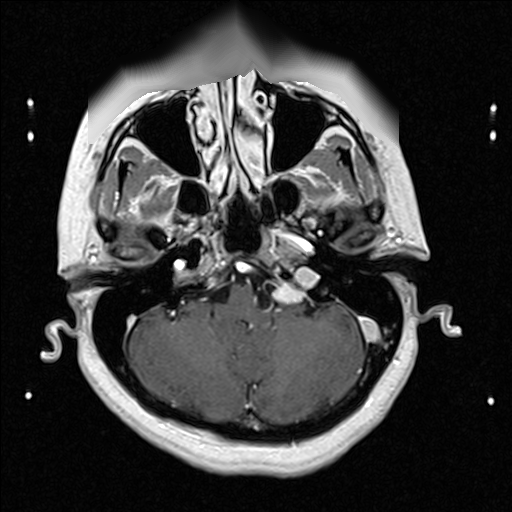
Stereotactic planning MRI (1.5 T), axial, 58-year-old female patient. Standard radiological display.
Contrast-enhanced T1-weighted image, slice 27/120 from the bottom; slice spacing 1.5 mm.
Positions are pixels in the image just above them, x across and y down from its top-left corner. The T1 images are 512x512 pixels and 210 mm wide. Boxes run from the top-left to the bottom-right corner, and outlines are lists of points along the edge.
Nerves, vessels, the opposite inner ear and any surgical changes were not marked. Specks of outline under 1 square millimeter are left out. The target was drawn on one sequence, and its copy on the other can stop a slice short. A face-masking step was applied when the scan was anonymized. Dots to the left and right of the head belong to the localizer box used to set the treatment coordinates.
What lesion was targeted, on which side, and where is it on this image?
Left vestibular schwannoma (acoustic neuroma): outline [321, 276], [313, 288], [306, 290], [302, 302], [283, 303], [273, 298], [272, 296], [276, 289], [293, 278], [295, 272], [301, 267], [308, 267]. Longest in-plane diameter 21 mm, perpendicular width 13 mm. The lesion enhances.
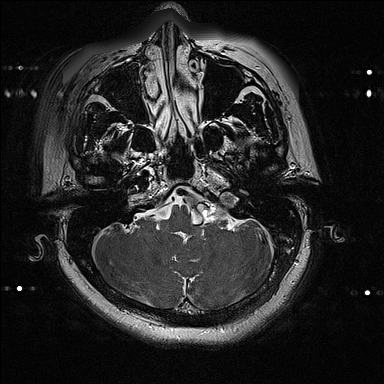
The matching T2-weighted 3D turbo spin-echo slice (14 of 40).
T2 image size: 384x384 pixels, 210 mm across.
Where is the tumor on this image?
Tumor: box left=203, top=191, right=240, bottom=219. Longest in-plane diameter 22 mm, perpendicular width 13 mm.
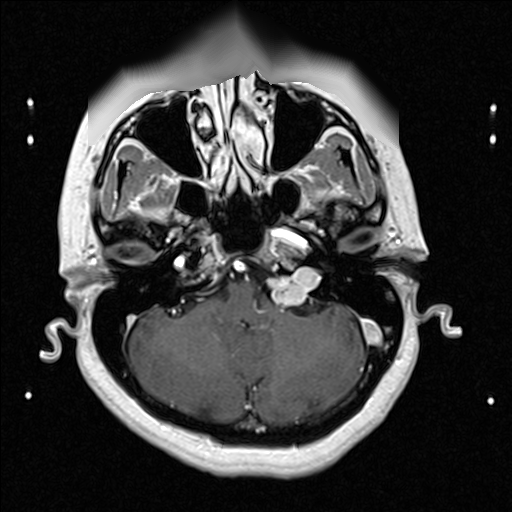
Contrast-enhanced T1-weighted, one slice higher (28/120).
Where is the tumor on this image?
Tumor: box left=266, top=267, right=322, bottom=306. Longest in-plane diameter 23 mm, perpendicular width 16 mm.
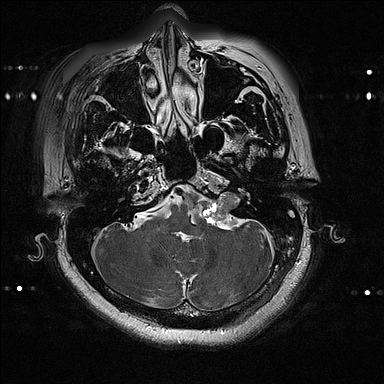
The matching T2-weighted 3D turbo spin-echo slice (15 of 40).
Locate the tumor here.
Tumor: box left=198, top=192, right=241, bottom=221. Longest in-plane diameter 23 mm, perpendicular width 16 mm.
These levels pass through the lower part of the tumor, which is 21 mm tall in all.